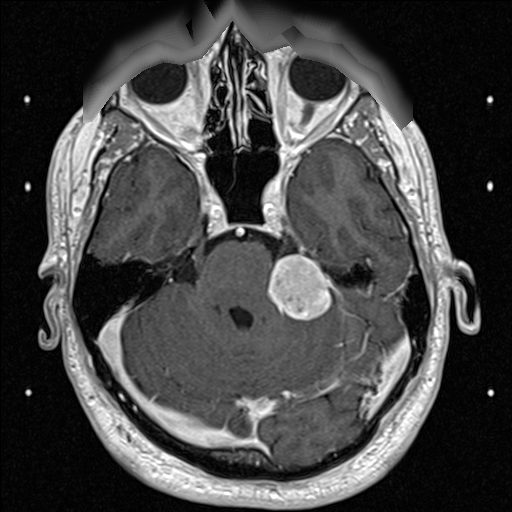
MRI through the posterior fossa, axial plane, 1.5 T. 51-year-old man; planning study for stereotactic radiosurgery. Anterior is up and the patient's left is on the viewer's right.
Slice 42 of 120, contrast-enhanced T1-weighted 3D gradient-echo (1.5 mm spacing, numbered from below).
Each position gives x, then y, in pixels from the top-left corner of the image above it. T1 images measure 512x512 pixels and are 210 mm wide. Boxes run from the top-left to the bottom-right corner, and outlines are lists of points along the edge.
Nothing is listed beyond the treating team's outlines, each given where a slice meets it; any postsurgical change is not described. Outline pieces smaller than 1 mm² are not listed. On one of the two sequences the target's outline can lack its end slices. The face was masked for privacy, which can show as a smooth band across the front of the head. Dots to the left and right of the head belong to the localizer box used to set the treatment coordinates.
There is a left-sided vestibular schwannoma, box (x1=268 y1=254 x2=331 y2=321). It measures 29 x 24 mm on this slice (longest diameter and the width at right angles to it). It enhances strongly and fairly evenly.
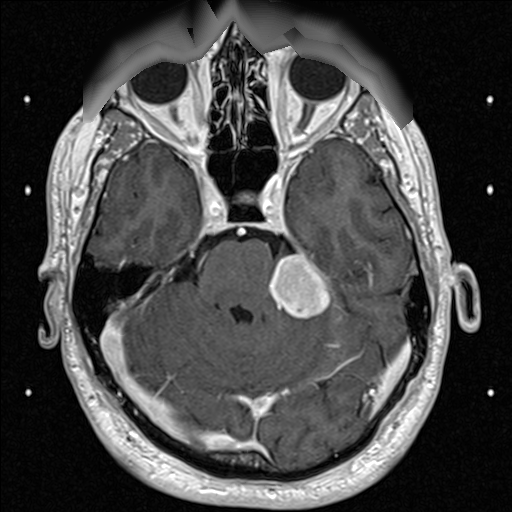
Contrast-enhanced T1-weighted 3D gradient-echo, one slice higher (43/120).
Tumor: box (x1=269 y1=254 x2=330 y2=319). It measures 28 x 21 mm on this slice (longest diameter and the width at right angles to it). The lesion enhances fairly homogeneously.
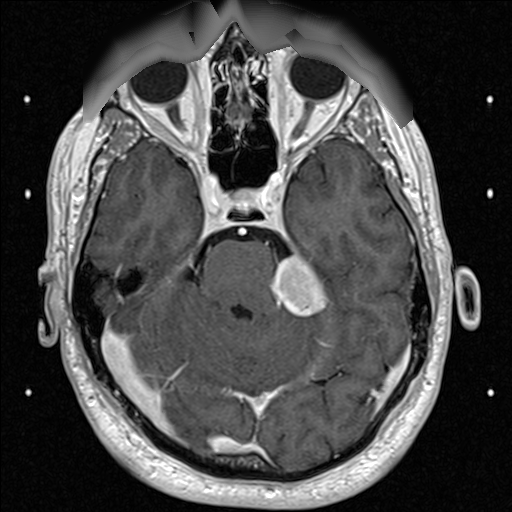
Contrast-enhanced T1-weighted 3D gradient-echo, one slice higher (44/120).
Tumor: box (x1=271 y1=256 x2=328 y2=317). It measures 26 x 20 mm on this slice (longest diameter and the width at right angles to it). Enhancement is strong and mostly uniform.
These levels pass through the upper part of the tumor, which is 26 mm tall in all.